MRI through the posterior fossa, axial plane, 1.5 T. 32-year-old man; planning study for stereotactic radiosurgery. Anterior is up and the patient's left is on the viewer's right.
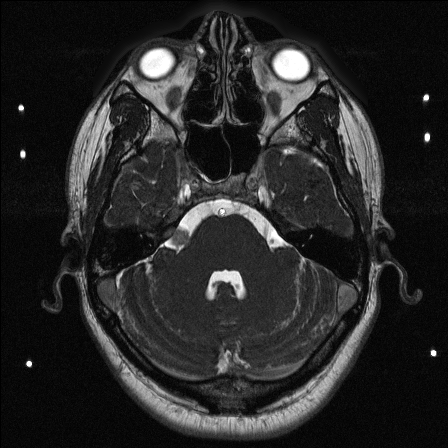
Slice 23 of 80, high-resolution T2-weighted (CISS) (1.5 mm spacing, numbered from below).
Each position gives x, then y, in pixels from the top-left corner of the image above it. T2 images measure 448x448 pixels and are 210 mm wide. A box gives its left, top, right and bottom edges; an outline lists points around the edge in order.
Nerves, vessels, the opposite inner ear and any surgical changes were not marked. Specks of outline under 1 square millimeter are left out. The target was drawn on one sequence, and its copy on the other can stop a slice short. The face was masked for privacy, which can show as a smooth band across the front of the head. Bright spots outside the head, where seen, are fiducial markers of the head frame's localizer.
On the patient's right side there is an acoustic neuroma (vestibular schwannoma): outline (x=188, y=240), (x=186, y=244), (x=183, y=245), (x=180, y=245), (x=169, y=240), (x=168, y=236), (x=174, y=228), (x=180, y=228), (x=188, y=232). On this slice it is 9.8 mm along its longest axis and 8.8 mm across. It is darker than the cerebrospinal fluid.
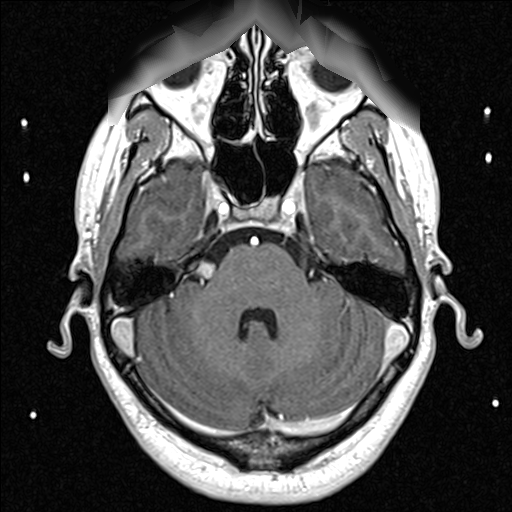
Nearly the same level, contrast-enhanced T1-weighted, slice 35/120.
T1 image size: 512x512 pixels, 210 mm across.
Tumor: outline (x=197, y=273), (x=197, y=269), (x=202, y=262), (x=214, y=264), (x=215, y=266), (x=214, y=272), (x=212, y=277), (x=210, y=278), (x=206, y=278). On this slice it is 7.8 mm along its longest axis and 7.6 mm across. Enhancement is strong and mostly uniform.
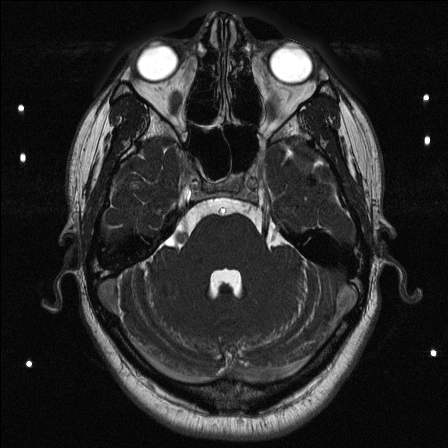
Next slice up, high-resolution T2-weighted (CISS) (24 of 80).
Tumor: box x1=175, y1=232, x2=187, y2=244. On this slice it is 6.1 mm along its longest axis and 5.9 mm across.
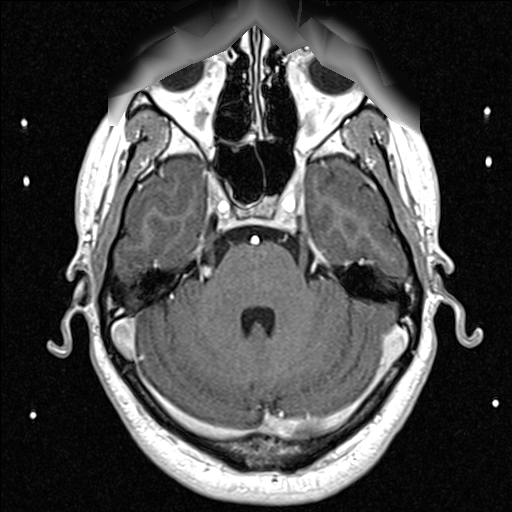
Nearly the same level, contrast-enhanced T1-weighted, slice 36/120.
Tumor: box x1=201, y1=266, x2=212, y2=277. On this slice it is 5.2 mm along its longest axis and 4.8 mm across. It is bright after contrast.
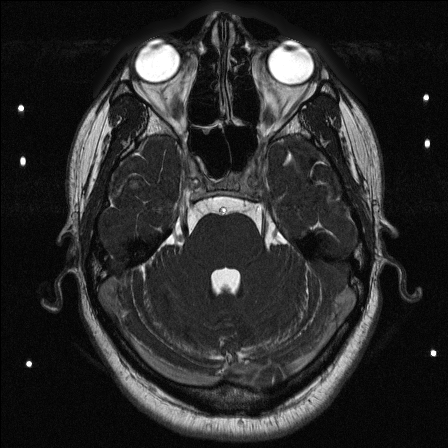
Next slice up, high-resolution T2-weighted (CISS) (25 of 80).
Tumor: box x1=178, y1=235, x2=184, y2=241. On this slice it is 2.9 mm along its longest axis and 2.3 mm across.
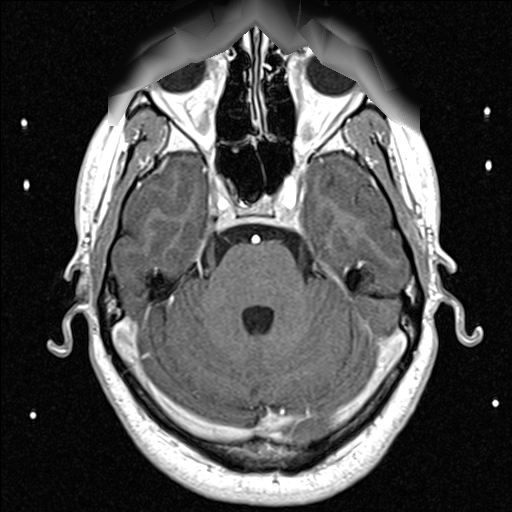
Nearly the same level, contrast-enhanced T1-weighted, slice 37/120.
Tumor: box x1=205, y1=270, x2=209, y2=273. On this slice it is 1.6 mm along its longest axis and 1.4 mm across. This slice clips the upper edge of the tumor.
These levels pass through the upper part of the tumor, which is 16 mm tall in all.